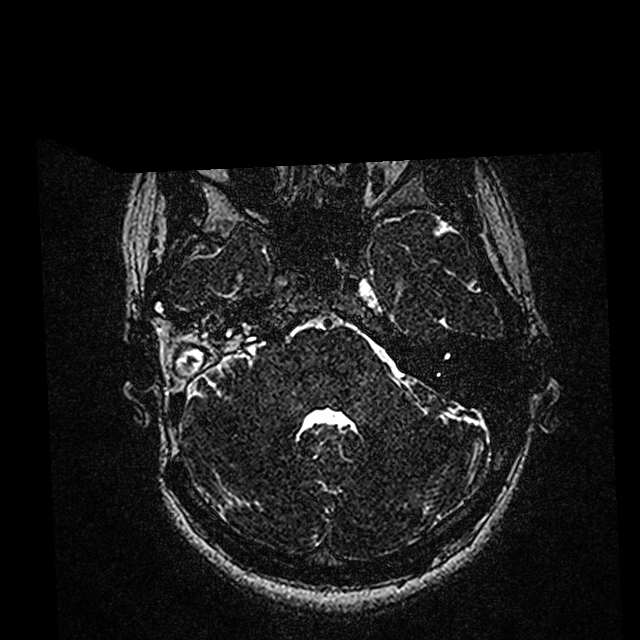
Axial 1.5 T MRI through the temporal bones and posterior fossa of a female patient; standard radiological display.
Heavily T2-weighted image, slice 43/72 from the bottom; slice spacing 0.6 mm.
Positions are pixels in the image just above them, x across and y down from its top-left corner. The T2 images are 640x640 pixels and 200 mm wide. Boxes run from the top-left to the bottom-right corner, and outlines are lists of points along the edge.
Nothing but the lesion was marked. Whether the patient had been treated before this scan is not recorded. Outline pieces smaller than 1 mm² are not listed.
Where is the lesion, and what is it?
On the patient's right side there is an acoustic neuroma (vestibular schwannoma): box {"left": 267, "top": 339, "right": 285, "bottom": 348}. Longest in-plane diameter 5.8 mm, perpendicular width 3 mm.
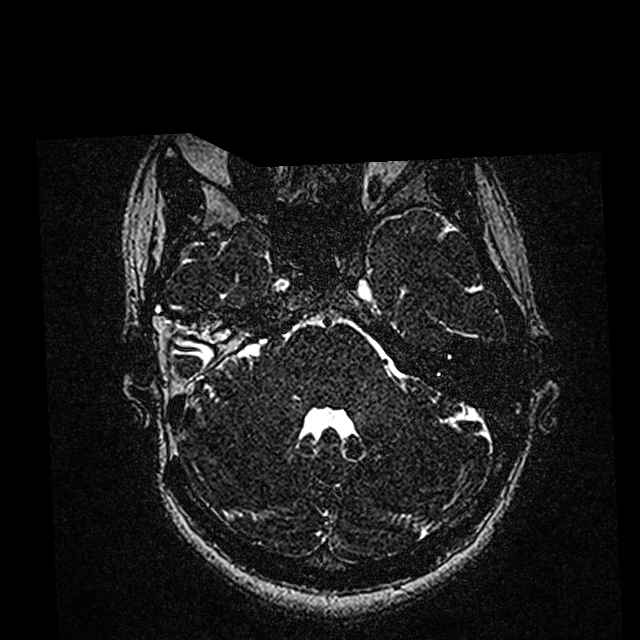
Slice 45 of 72.
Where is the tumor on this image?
Schwannoma, box {"left": 263, "top": 336, "right": 284, "bottom": 350}. Longest in-plane diameter 7.7 mm, perpendicular width 3.4 mm.
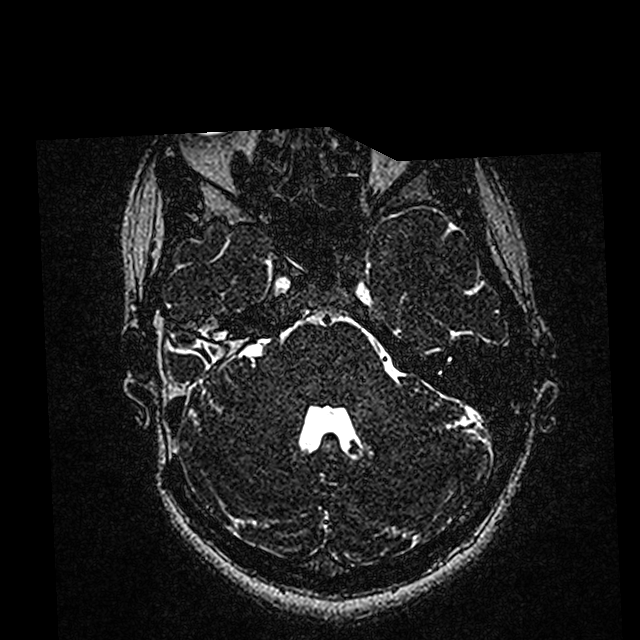
Slice 47 of 72.
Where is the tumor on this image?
Schwannoma, box {"left": 269, "top": 336, "right": 281, "bottom": 346}. Longest in-plane diameter 4.6 mm, perpendicular width 3.4 mm. The tumor's outline ends on this slice.
Right acoustic neuroma (vestibular schwannoma), 7.7 x 3.4 mm at its widest on T2, 7.2 mm craniocaudally; volume 0.08 cm³.